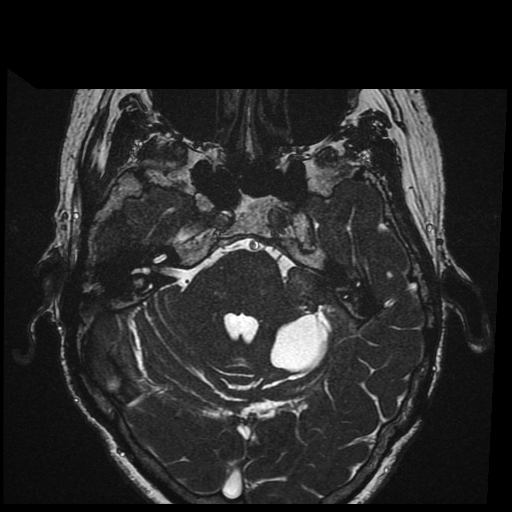
Routine clinical MRI of the inner ear region (axial, 1.5 T), female patient; right side of the patient on the left.
Slice 50 of 72, heavily T2-weighted 3D FIESTA (0.5 mm spacing, numbered from below).
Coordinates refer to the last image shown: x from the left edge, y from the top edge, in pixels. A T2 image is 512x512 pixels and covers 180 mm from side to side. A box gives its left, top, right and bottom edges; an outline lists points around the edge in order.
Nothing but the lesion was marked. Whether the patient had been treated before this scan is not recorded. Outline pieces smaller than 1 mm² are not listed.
Vestibular schwannoma (acoustic neuroma) on the left, box [270, 267, 339, 372]. On this slice it is 37 mm along its longest axis and 25 mm across.
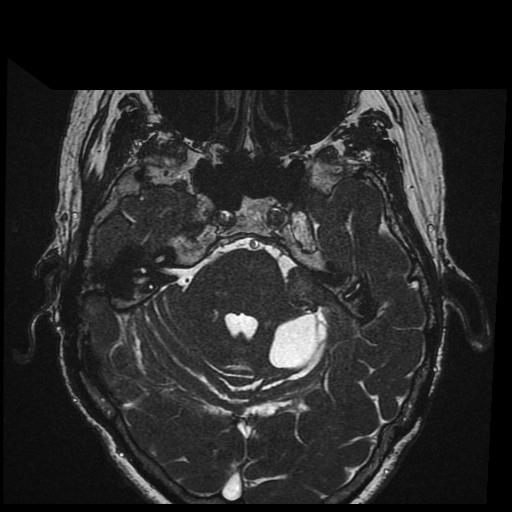
Slice 52 of 72.
Tumor: box [270, 267, 334, 367]. On this slice it is 37 mm along its longest axis and 19 mm across.
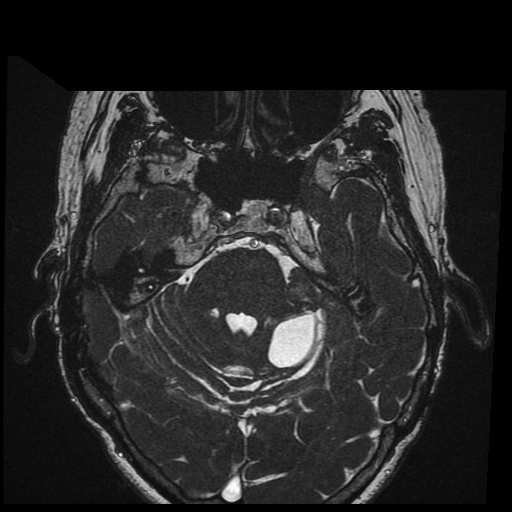
Slice 54 of 72.
Tumor: 2 parts, box [269, 309, 326, 366]; box [285, 267, 319, 303].
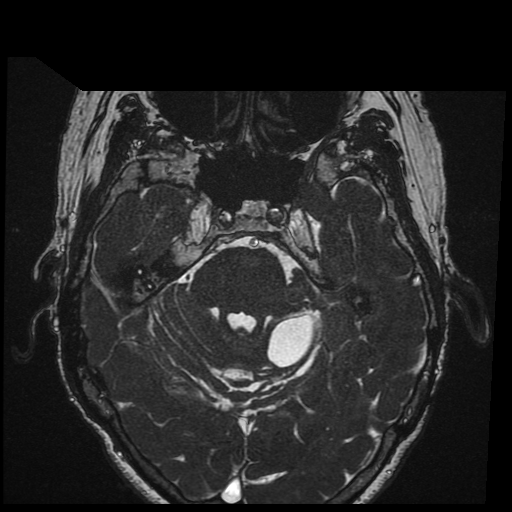
Slice 56 of 72.
Tumor: 2 parts, box [269, 310, 322, 367]; box [286, 267, 317, 302].
These levels pass through the upper part of a left vestibular schwannoma (acoustic neuroma) that spans 30 mm from bottom to top.